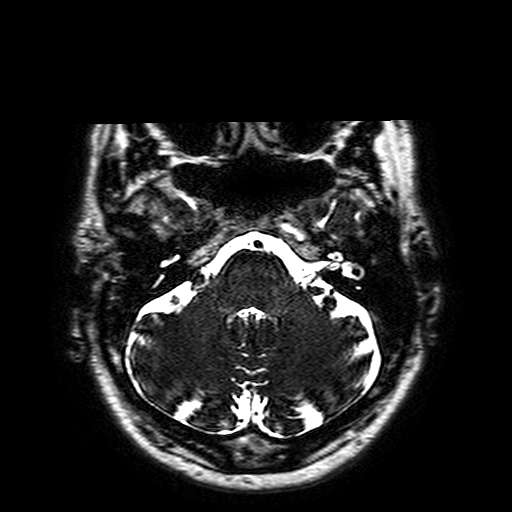
Axial 1.5 T MRI through the temporal bones and posterior fossa of a male patient; standard radiological display.
Heavily T2-weighted, slice 37 of 72 (counted upward, 0.6 mm apart).
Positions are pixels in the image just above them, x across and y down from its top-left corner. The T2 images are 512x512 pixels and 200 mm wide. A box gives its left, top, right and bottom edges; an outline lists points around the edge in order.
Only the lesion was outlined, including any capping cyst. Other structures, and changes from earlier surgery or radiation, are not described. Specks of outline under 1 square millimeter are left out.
On the patient's right side there is an acoustic neuroma (vestibular schwannoma): box left=193, top=272, right=204, bottom=286. Longest in-plane diameter 6 mm, perpendicular width 4.5 mm.
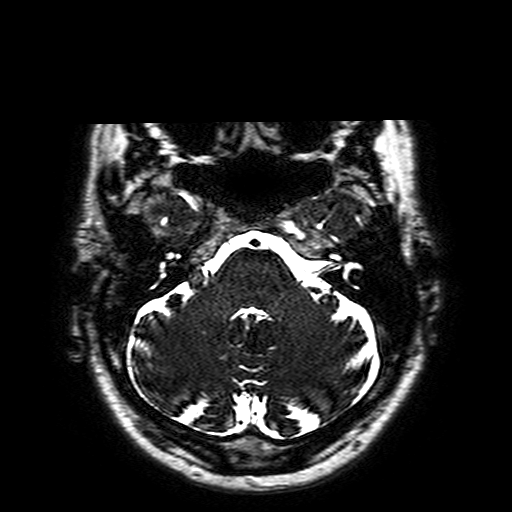
Slice 39 of 72, 1.2 mm higher.
Schwannoma, box left=189, top=269, right=204, bottom=290. Longest in-plane diameter 8.6 mm, perpendicular width 6.1 mm. Its signal is lower than that of CSF on this sequence.
These levels pass through the lower part of a right acoustic neuroma (vestibular schwannoma) that spans 7.2 mm from bottom to top.